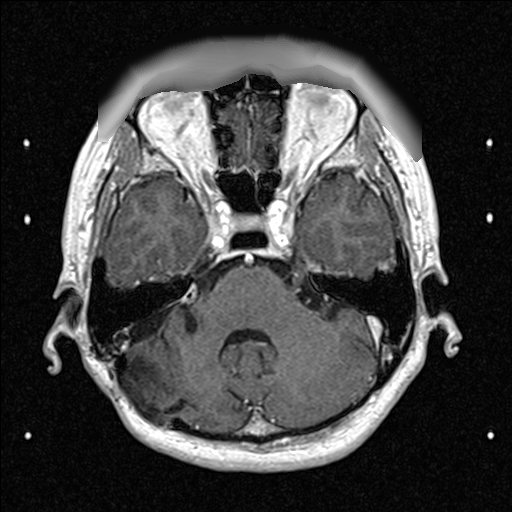
Stereotactic planning MRI (1.5 T), axial, 59-year-old woman. Standard radiological display.
T1-weighted with contrast image, slice 39/120 from the bottom; slice spacing 1.5 mm.
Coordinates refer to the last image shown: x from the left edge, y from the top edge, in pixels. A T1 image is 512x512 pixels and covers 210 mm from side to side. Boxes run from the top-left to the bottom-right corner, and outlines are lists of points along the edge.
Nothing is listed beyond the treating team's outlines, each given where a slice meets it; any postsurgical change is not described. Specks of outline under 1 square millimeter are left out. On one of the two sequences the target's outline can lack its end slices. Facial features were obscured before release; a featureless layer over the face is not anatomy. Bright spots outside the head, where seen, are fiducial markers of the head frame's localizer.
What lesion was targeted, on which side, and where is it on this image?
Vestibular schwannoma on the right, outline (x=195, y=284), (x=197, y=289), (x=196, y=294), (x=194, y=302), (x=189, y=304), (x=187, y=303), (x=181, y=303), (x=179, y=301), (x=186, y=293), (x=193, y=283). On this slice it is 9.6 mm along its longest axis and 5.7 mm across. It is largely non-enhancing inside, a cystic-looking pattern.
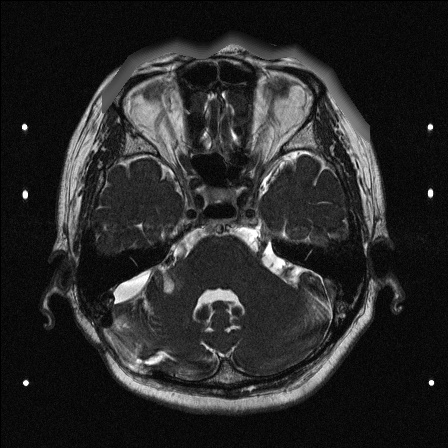
CISS image at about the same level (slice 41 of 80).
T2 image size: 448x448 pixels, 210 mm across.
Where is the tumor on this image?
Schwannoma, outline (x=173, y=250), (x=174, y=255), (x=173, y=262), (x=171, y=265), (x=168, y=267), (x=161, y=266), (x=159, y=264), (x=165, y=258), (x=170, y=250). On this slice it is 9.3 mm along its longest axis and 5.4 mm across. Its signal is lower than that of CSF on this sequence.
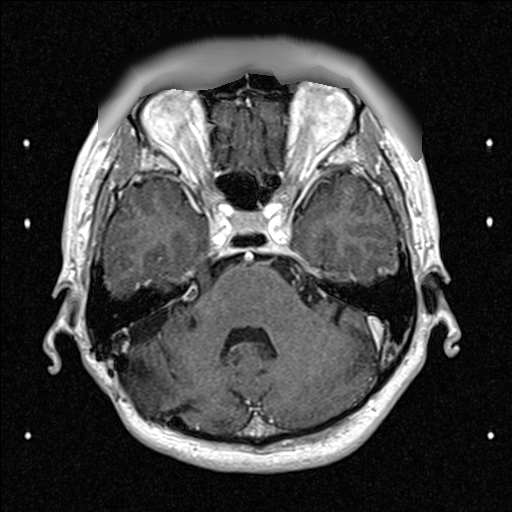
Next slice up, T1-weighted with contrast (40 of 120).
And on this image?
Schwannoma, box x1=181, y1=284, x2=197, y2=301. On this slice it is 8.2 mm along its longest axis and 5.3 mm across. It is bright after contrast.
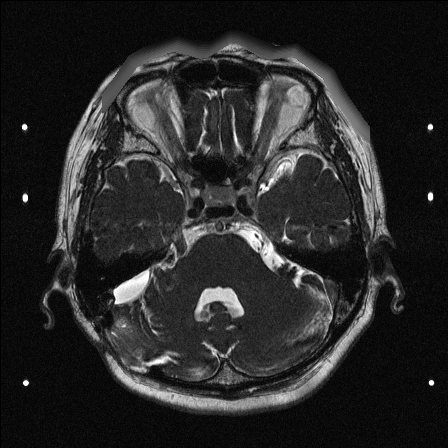
CISS image at about the same level (slice 42 of 80).
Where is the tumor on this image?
Schwannoma, box x1=161, y1=251, x2=175, y2=264. On this slice it is 7.9 mm along its longest axis and 4.8 mm across.
These levels pass through the middle part of the tumor, which is 12 mm tall in all.